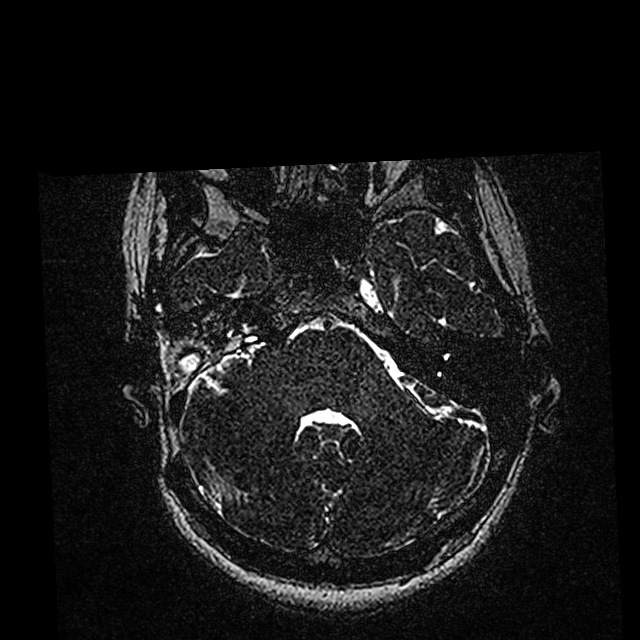
Axial 1.5 T MRI through the temporal bones and posterior fossa of a female patient; standard radiological display.
Heavily T2-weighted, slice 42 of 72 (counted upward, 0.6 mm apart).
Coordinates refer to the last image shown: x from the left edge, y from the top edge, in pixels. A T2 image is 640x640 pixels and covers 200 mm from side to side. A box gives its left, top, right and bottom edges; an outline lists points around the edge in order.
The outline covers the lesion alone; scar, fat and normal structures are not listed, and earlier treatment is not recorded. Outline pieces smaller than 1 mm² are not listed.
There is a right-sided vestibular schwannoma (acoustic neuroma), box x1=268, y1=340, x2=286, y2=350. Longest in-plane diameter 5.7 mm, perpendicular width 2.8 mm.
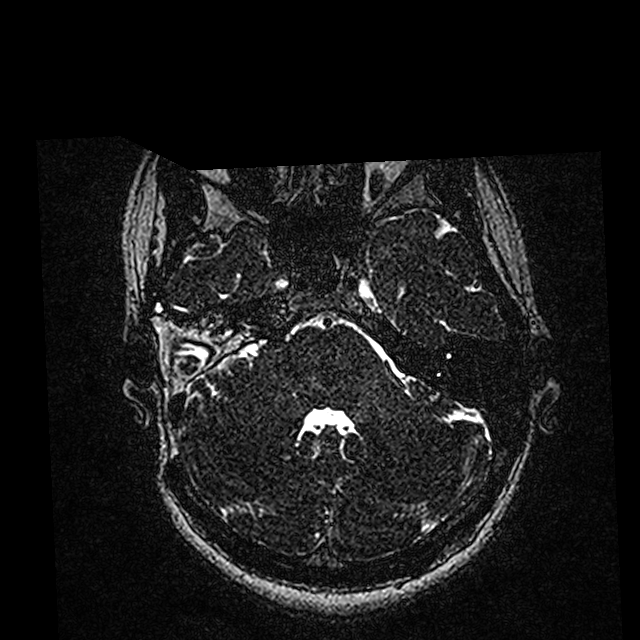
Slice 44 of 72, 1.2 mm higher.
The tumor on this image: box x1=262, y1=339, x2=284, y2=350. Longest in-plane diameter 7.5 mm, perpendicular width 3.9 mm.
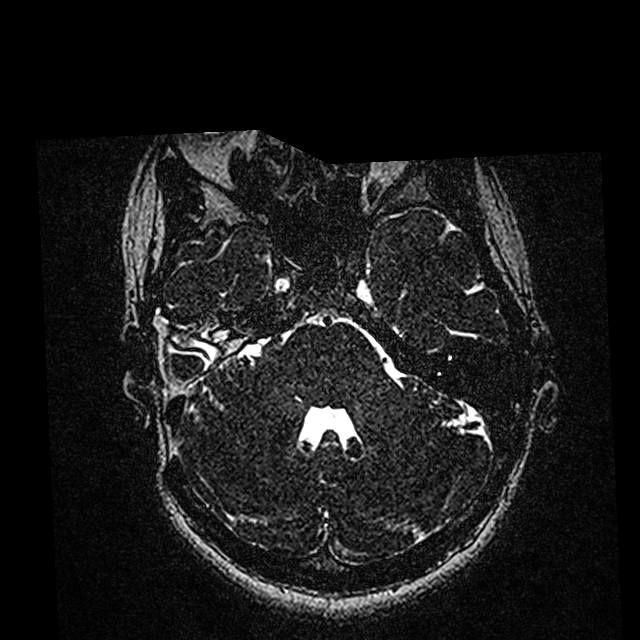
Slice 46 of 72, 1.2 mm higher.
The tumor on this image: box x1=265, y1=335, x2=282, y2=347. Longest in-plane diameter 6.1 mm, perpendicular width 3.6 mm.
These levels pass through the upper part of a right vestibular schwannoma (acoustic neuroma) that spans 7.2 mm from bottom to top.